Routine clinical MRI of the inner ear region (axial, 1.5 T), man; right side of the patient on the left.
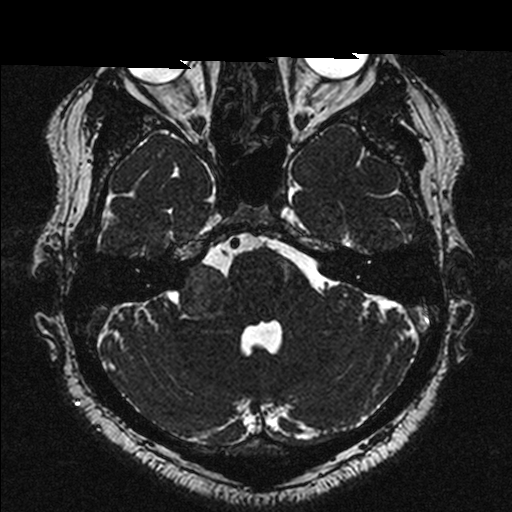
Thin-slice T2-weighted, slice 26 of 40 (counted upward, 0.8 mm apart).
FINDINGS:
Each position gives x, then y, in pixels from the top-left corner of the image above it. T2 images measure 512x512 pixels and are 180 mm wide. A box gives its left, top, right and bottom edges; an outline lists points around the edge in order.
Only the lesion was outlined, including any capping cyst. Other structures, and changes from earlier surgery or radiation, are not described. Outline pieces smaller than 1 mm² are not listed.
Right acoustic neuroma (vestibular schwannoma): outline (197 263), (189 270), (188 276), (183 281), (181 305), (184 311), (193 317), (210 317), (218 313), (224 306), (228 285), (220 270). Longest in-plane diameter 20 mm, perpendicular width 18 mm. Its signal is lower than that of CSF on this sequence.
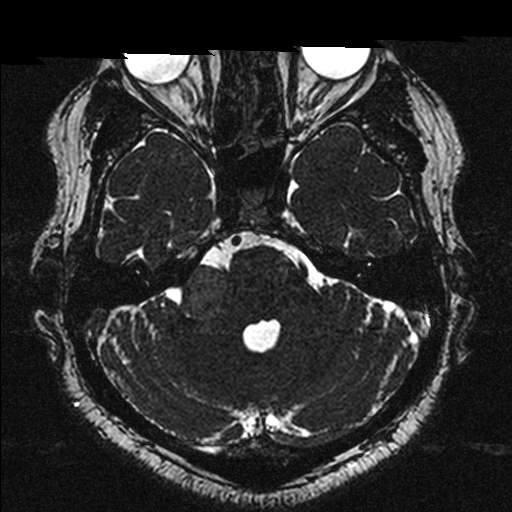
Slice 28 of 40.
Tumor: outline (199 265), (184 286), (181 302), (187 314), (208 318), (217 314), (223 307), (227 298), (228 283), (224 273), (218 268). Longest in-plane diameter 20 mm, perpendicular width 16 mm. It is darker than the cerebrospinal fluid.
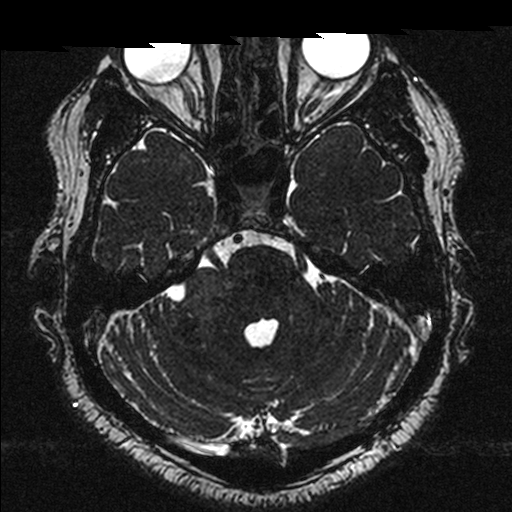
Slice 30 of 40.
Tumor: outline (200 268), (193 273), (185 285), (186 307), (194 318), (210 320), (218 317), (225 310), (230 298), (230 283), (220 272), (210 268). Longest in-plane diameter 19 mm, perpendicular width 17 mm.
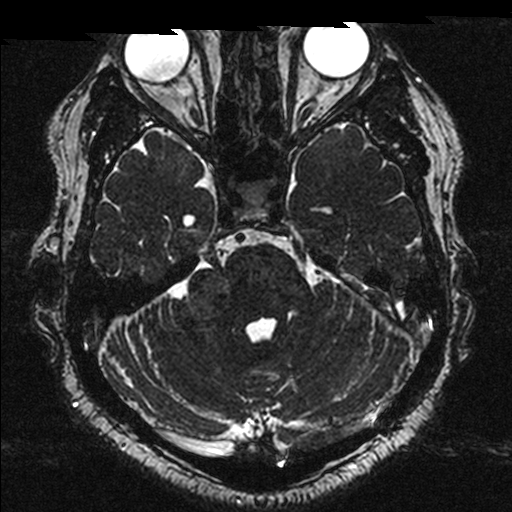
Slice 32 of 40.
Tumor: outline (199 270), (189 281), (188 303), (192 311), (198 316), (217 316), (224 312), (229 304), (231 287), (219 271), (214 269). Longest in-plane diameter 17 mm, perpendicular width 16 mm. Its signal is lower than that of CSF on this sequence.
Impression:
These levels pass through the middle part of the tumor, which is 20 mm tall in all.